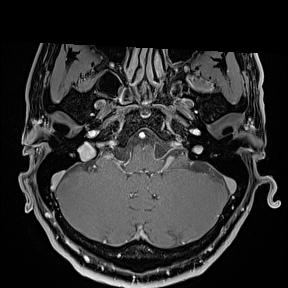
Axial 3 T MRI through the temporal bones and posterior fossa of a male patient; standard radiological display.
Post-gadolinium T1-weighted, slice 18 of 44 (counted upward, 1 mm apart).
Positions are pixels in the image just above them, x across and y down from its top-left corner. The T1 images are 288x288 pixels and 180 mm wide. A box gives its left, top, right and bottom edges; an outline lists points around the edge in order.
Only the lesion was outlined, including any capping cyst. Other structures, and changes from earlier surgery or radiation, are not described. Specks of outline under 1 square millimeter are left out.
Vestibular schwannoma on the right, box {"left": 105, "top": 152, "right": 114, "bottom": 158}. It measures 6.1 x 4.5 mm on this slice (longest diameter and the width at right angles to it). The tumor's outline begins on this slice and continues upward.
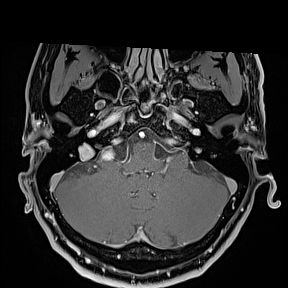
Slice 19 of 44, 1 mm higher.
Schwannoma, box {"left": 101, "top": 148, "right": 115, "bottom": 161}. It measures 9.4 x 8.9 mm on this slice (longest diameter and the width at right angles to it). The lesion enhances.
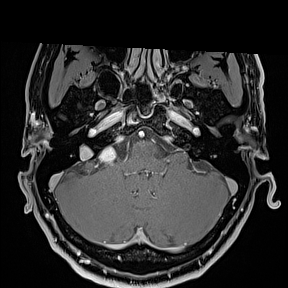
Slice 20 of 44, 1 mm higher.
Schwannoma, box {"left": 99, "top": 146, "right": 117, "bottom": 163}. It measures 13 x 10 mm on this slice (longest diameter and the width at right angles to it). Enhancement is strong and mostly uniform.
These levels pass through the lower part of a right vestibular schwannoma that spans 14 mm from bottom to top.